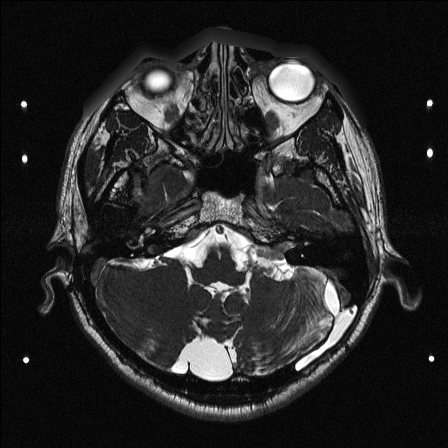
Stereotactic planning MRI (1.5 T), axial, 47-year-old man. Standard radiological display.
Slice 28 of 80, heavily T2-weighted 3D CISS (1.5 mm spacing, numbered from below).
Findings:
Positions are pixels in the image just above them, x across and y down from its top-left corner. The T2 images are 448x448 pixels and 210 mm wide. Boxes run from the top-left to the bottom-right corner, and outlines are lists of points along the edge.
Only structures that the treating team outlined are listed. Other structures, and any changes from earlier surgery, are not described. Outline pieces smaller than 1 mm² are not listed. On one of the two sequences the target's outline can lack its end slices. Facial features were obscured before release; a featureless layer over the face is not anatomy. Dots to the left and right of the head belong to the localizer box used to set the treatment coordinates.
Vestibular schwannoma on the left, box x1=257, y1=242, x2=288, y2=260. Longest in-plane diameter 15 mm, perpendicular width 8.4 mm. Compared with the bright fluid it appears gray.
Left cochlea: box x1=288, y1=236, x2=294, y2=240.
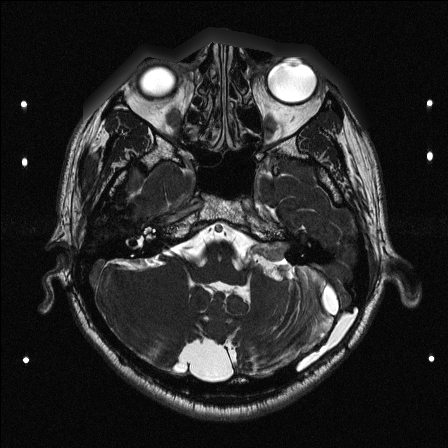
Slice 29 of 80, heavily T2-weighted 3D CISS.
The tumor on this image: box x1=253, y1=241, x2=289, y2=262. Longest in-plane diameter 17 mm, perpendicular width 9.2 mm.
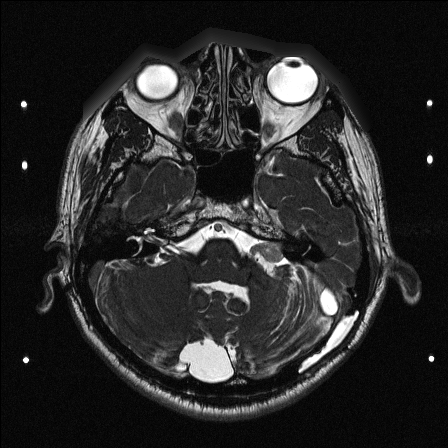
Slice 30 of 80, heavily T2-weighted 3D CISS.
The tumor on this image: box x1=250, y1=241, x2=285, y2=263. Longest in-plane diameter 16 mm, perpendicular width 11 mm.
IMPRESSION:
These levels pass through the middle part of the tumor, which is 16 mm tall in all.
At their closest over all slices, the outlines of the tumor and the cochlea are 2.6 mm apart.